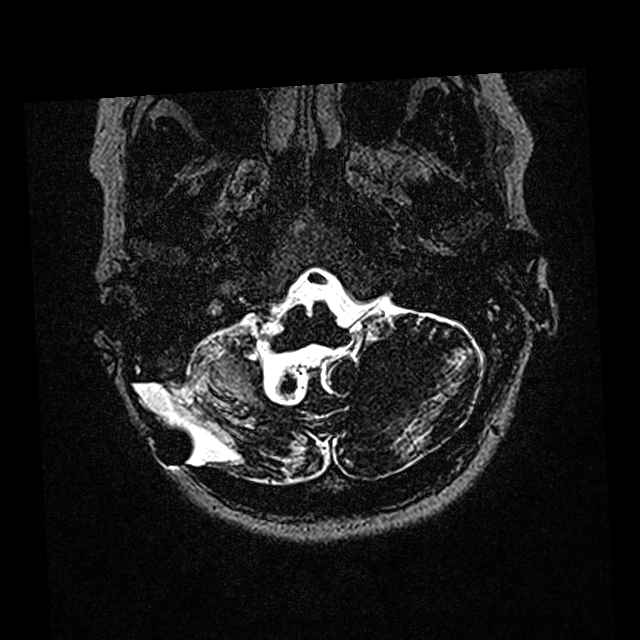
Routine MRI of the internal auditory meatuses and cerebellopontine angles, axial plane, 1.5 T, woman. The patient's left is on the viewer's right.
High-resolution T2-weighted (SPACE), slice 20 of 72 (counted upward, 0.6 mm apart).
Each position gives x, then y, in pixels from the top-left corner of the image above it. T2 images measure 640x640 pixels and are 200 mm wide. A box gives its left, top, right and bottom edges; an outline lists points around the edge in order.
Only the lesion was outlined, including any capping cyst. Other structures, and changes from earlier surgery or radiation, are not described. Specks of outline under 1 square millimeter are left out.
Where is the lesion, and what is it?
Vestibular schwannoma on the right, box left=259, top=307, right=271, bottom=323. It measures 5.2 x 3.8 mm on this slice (longest diameter and the width at right angles to it).
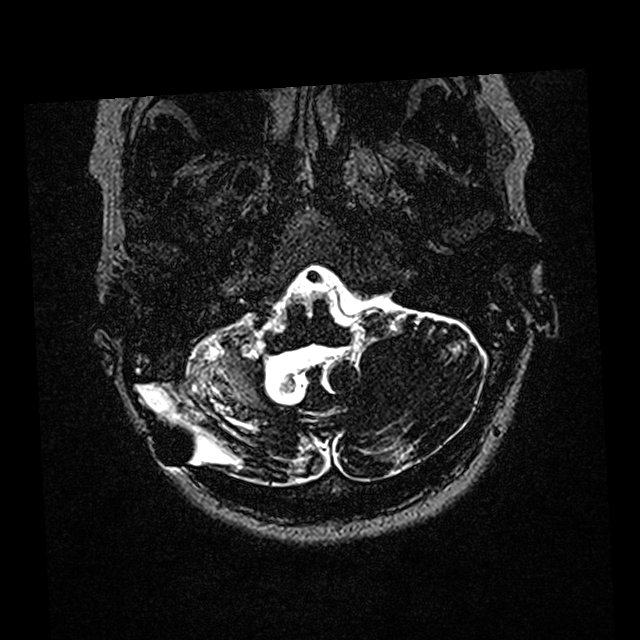
Slice 22 of 72, 1.2 mm higher.
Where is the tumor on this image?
Tumor: box left=254, top=309, right=274, bottom=331. It measures 8.4 x 4.5 mm on this slice (longest diameter and the width at right angles to it).
These levels pass through the lower part of the tumor, which is 19 mm tall in all.